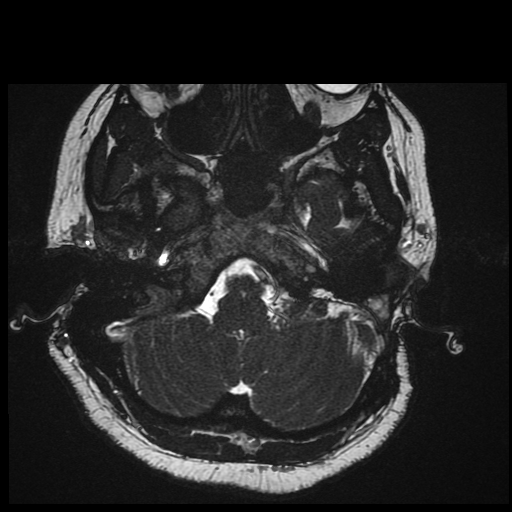
Axial MRI of the internal auditory canals at 1.5 T in a female patient, from routine clinical care. The patient's right is on the left of the image.
High-resolution T2-weighted (FIESTA), slice 22 of 64 (counted upward, 0.5 mm apart).
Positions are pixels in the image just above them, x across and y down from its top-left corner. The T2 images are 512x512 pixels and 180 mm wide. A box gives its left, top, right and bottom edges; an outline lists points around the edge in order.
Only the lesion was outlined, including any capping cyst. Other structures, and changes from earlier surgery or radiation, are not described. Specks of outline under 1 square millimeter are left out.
Left vestibular schwannoma: outline [280,281], [280,285], [284,286], [286,290], [288,290], [292,294], [294,300], [298,302], [304,302], [307,299], [309,299], [315,287], [315,284], [307,284], [304,285], [304,288], [302,290], [294,289], [286,279], [282,279]. On this slice it is 12 mm along its longest axis and 7.2 mm across. Its signal is lower than that of CSF on this sequence.
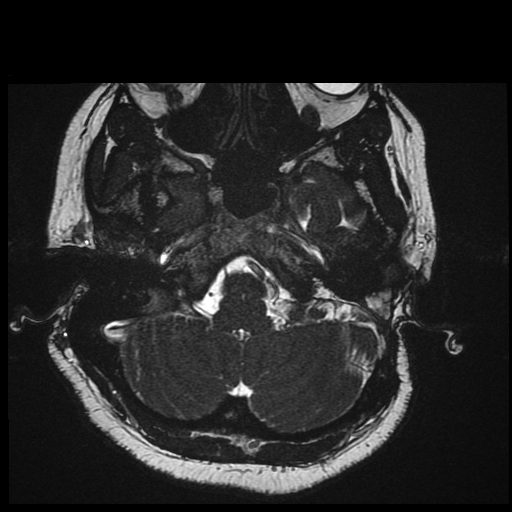
1 mm higher: slice 24/64.
Tumor: outline [284,285], [286,288], [291,290], [292,297], [295,298], [300,304], [306,304], [307,302], [309,302], [311,300], [311,297], [316,293], [316,289], [314,288], [314,284], [285,284]. On this slice it is 12 mm along its longest axis and 8 mm across. It is darker than the cerebrospinal fluid.
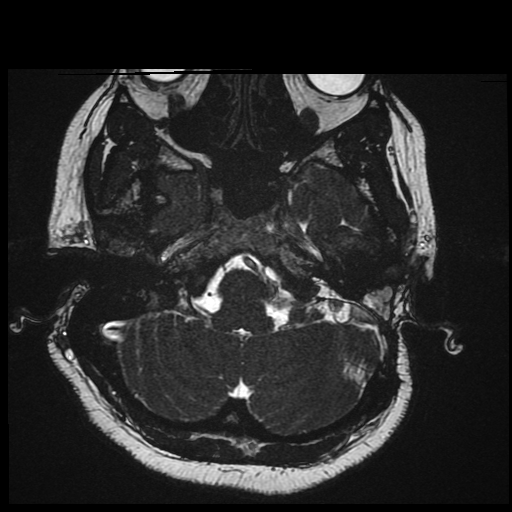
1 mm higher: slice 26/64.
Tumor: outline [283,280], [283,287], [287,291], [291,292], [295,296], [296,299], [300,299], [303,302], [309,301], [320,291], [320,288], [318,286], [315,286], [314,284], [300,284], [300,285], [290,284], [286,280]. On this slice it is 14 mm along its longest axis and 7.1 mm across. It is darker than the cerebrospinal fluid.
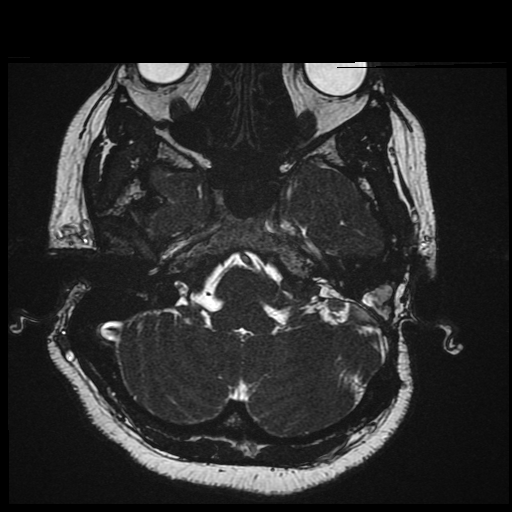
1 mm higher: slice 28/64.
Tumor: outline [282,281], [282,288], [285,291], [291,292], [296,299], [317,295], [320,291], [320,287], [317,284], [307,284], [300,281], [295,284], [290,284], [286,280]. On this slice it is 14 mm along its longest axis and 6.9 mm across.
These levels pass through the lower part of a left vestibular schwannoma that spans 15 mm from bottom to top.